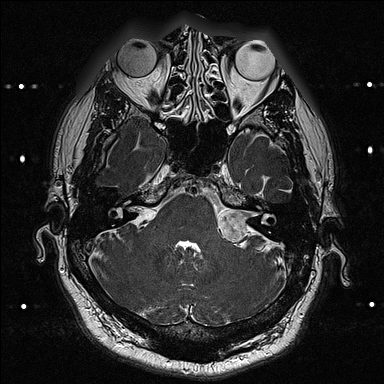
Stereotactic planning MRI (1.5 T), axial, 64-year-old man. Standard radiological display.
T2-weighted 3D turbo spin-echo image, slice 20/40 from the bottom; slice spacing 1.5 mm.
FINDINGS:
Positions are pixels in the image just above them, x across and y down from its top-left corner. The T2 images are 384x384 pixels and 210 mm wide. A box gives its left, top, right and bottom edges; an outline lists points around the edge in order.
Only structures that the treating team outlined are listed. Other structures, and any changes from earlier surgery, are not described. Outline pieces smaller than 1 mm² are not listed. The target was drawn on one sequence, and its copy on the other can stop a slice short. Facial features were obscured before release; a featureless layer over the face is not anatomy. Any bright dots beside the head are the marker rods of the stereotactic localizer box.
Left vestibular schwannoma: box {"left": 217, "top": 209, "right": 252, "bottom": 242}. On this slice it is 20 mm along its longest axis and 18 mm across.
Cochlea on the left, box {"left": 257, "top": 206, "right": 261, "bottom": 209}.
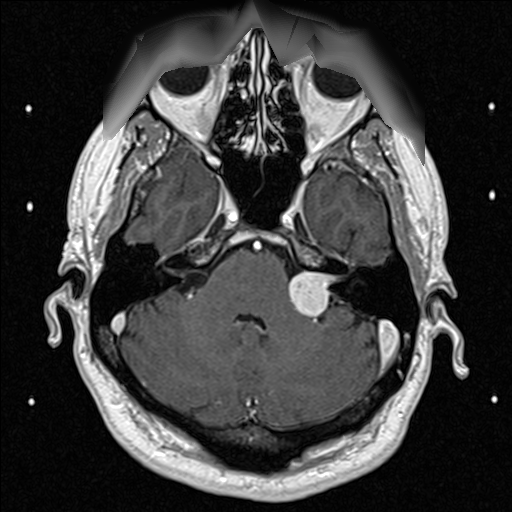
Nearly the same level, contrast-enhanced T1-weighted 3D gradient-echo, slice 35/120.
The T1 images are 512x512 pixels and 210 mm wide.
The tumor on this image: box {"left": 289, "top": 272, "right": 335, "bottom": 317}. On this slice it is 20 mm along its longest axis and 18 mm across. The lesion enhances fairly homogeneously.
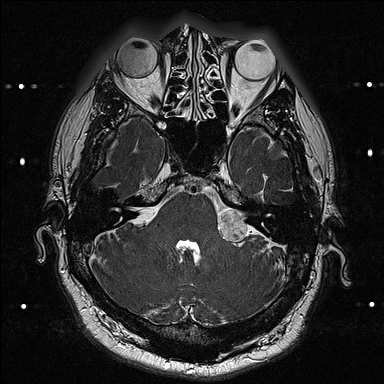
T2-weighted 3D turbo spin-echo, one slice higher (21/40).
The tumor on this image: box {"left": 218, "top": 209, "right": 247, "bottom": 242}. On this slice it is 18 mm along its longest axis and 16 mm across.
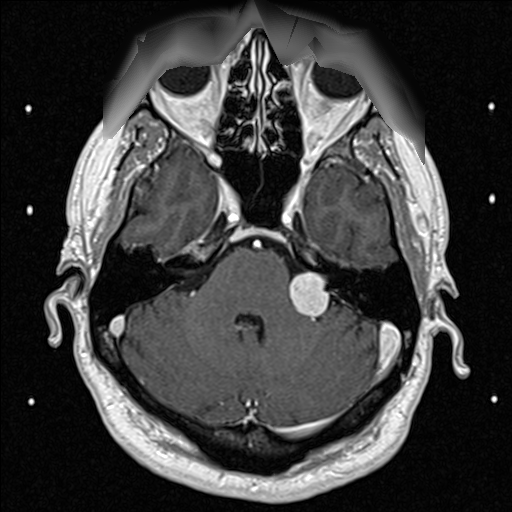
Nearly the same level, contrast-enhanced T1-weighted 3D gradient-echo, slice 36/120.
The tumor on this image: box {"left": 290, "top": 272, "right": 329, "bottom": 317}. On this slice it is 18 mm along its longest axis and 16 mm across. Enhancement is strong and mostly uniform.
Summary:
These levels pass through the middle part of the tumor, which is 16 mm tall in all.
At their closest over all slices, the outlines of the tumor and the cochlea are 4.2 mm apart.